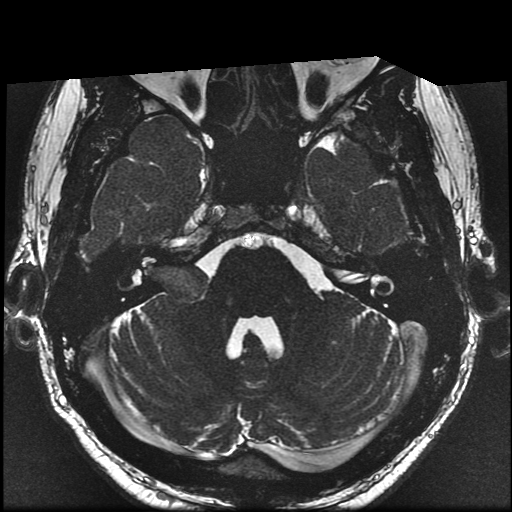
Axial MRI of the internal auditory canals at 1.5 T in a man, from routine clinical care. The patient's right is on the left of the image.
Heavily T2-weighted 3D FIESTA image, slice 22/56 from the bottom; slice spacing 0.5 mm.
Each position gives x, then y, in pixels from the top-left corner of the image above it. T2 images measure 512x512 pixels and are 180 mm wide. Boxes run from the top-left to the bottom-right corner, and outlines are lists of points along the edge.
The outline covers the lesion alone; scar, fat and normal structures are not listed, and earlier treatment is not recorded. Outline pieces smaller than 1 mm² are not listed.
On the patient's right side there is an acoustic neuroma (vestibular schwannoma): box (x1=148 y1=265 x2=208 y2=301). Longest in-plane diameter 22 mm, perpendicular width 13 mm. Its signal is lower than that of CSF on this sequence.
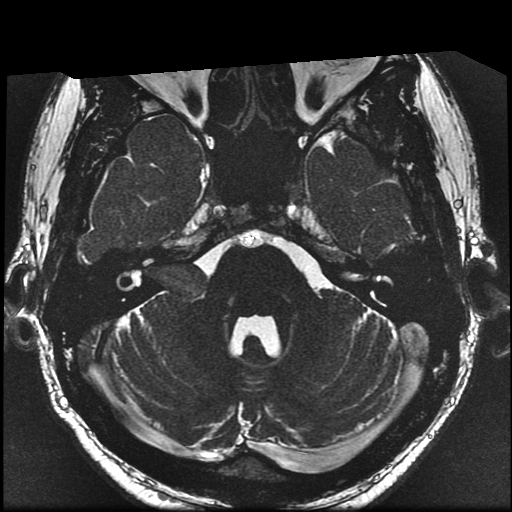
Slice 24 of 56, 1 mm higher.
Tumor: box (x1=143 y1=262 x2=209 y2=303). Longest in-plane diameter 24 mm, perpendicular width 14 mm. Compared with the bright fluid it appears gray.
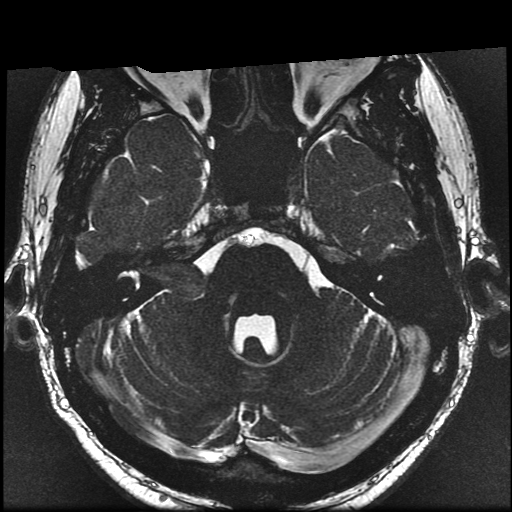
Slice 26 of 56, 1 mm higher.
Tumor: box (x1=141 y1=261 x2=208 y2=299). Longest in-plane diameter 24 mm, perpendicular width 14 mm.
These levels pass through the middle part of the tumor, which is 12 mm tall in all.